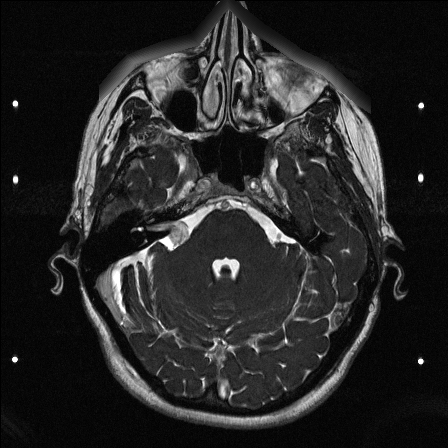
Axial MRI of the head at 1.5 T in a 63-year-old female patient, acquired for Gamma Knife radiosurgery planning. The patient's right is on the left of the image.
High-resolution T2-weighted (CISS) image, slice 34/80 from the bottom; slice spacing 1.5 mm.
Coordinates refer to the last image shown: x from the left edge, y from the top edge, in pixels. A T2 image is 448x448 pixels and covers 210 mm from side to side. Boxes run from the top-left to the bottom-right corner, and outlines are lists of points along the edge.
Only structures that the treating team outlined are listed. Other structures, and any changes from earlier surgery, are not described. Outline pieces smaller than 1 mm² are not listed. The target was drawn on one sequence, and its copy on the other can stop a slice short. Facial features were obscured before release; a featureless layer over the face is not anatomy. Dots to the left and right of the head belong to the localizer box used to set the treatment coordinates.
Right acoustic neuroma (vestibular schwannoma): box [161, 221, 188, 246]. Longest in-plane diameter 14 mm, perpendicular width 11 mm.
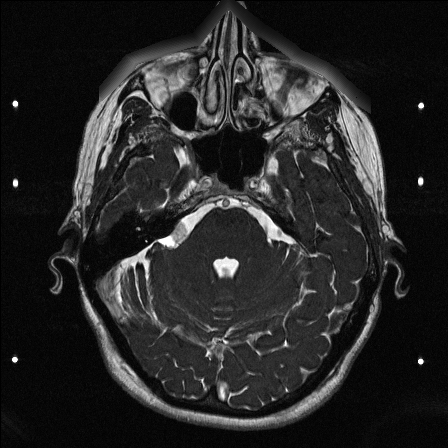
Slice 35 of 80, high-resolution T2-weighted (CISS).
Schwannoma, box [171, 222, 186, 243]. Longest in-plane diameter 9.6 mm, perpendicular width 6.9 mm. Its signal is lower than that of CSF on this sequence.
These levels pass through the upper part of a right acoustic neuroma (vestibular schwannoma) that spans 9 mm from bottom to top.